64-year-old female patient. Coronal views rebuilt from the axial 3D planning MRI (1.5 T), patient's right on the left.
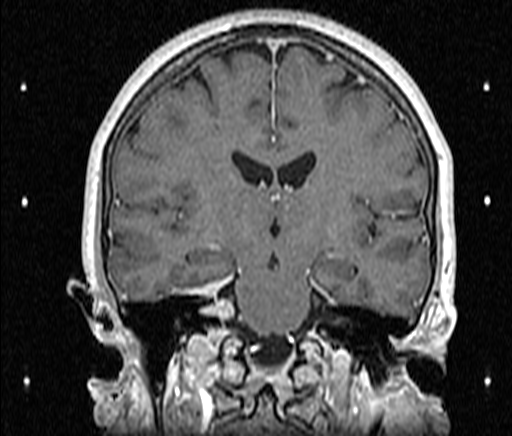
Coronal view, post-gadolinium T1-weighted.
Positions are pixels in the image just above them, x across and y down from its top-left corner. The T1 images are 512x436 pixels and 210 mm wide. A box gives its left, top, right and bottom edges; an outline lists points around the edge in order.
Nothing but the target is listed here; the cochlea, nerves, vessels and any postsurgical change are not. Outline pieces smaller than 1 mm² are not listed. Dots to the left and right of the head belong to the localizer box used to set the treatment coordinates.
Right vestibular schwannoma: box [201, 299, 234, 319]. It measures 14 mm from side to side and 8.2 mm from top to bottom in this plane. Enhancement is strong and mostly uniform.
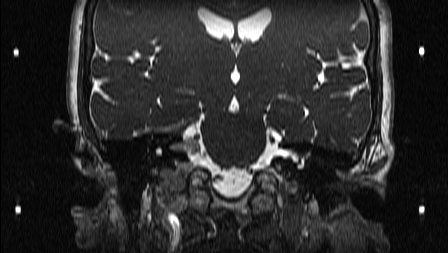
Thin-slice T2-weighted CISS, same coronal plane.
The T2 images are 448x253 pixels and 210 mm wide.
Tumor: box [171, 137, 200, 155]. It measures 14 mm from side to side and 8.4 mm from top to bottom in this plane. Its signal is lower than that of CSF on this sequence.
From the outlines on all axial T1 slices, the tumor spans 16 mm from side to side, 8.9 mm from front to back and 9 mm from bottom to top; its volume is 0.43 cm³.